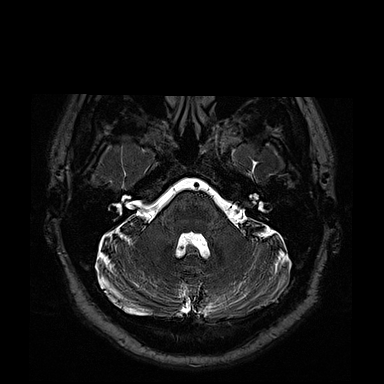
Axial MRI of the internal auditory canals at 3 T in a man, from routine clinical care. The patient's right is on the left of the image.
Heavily T2-weighted, slice 27 of 56 (counted upward, 0.6 mm apart).
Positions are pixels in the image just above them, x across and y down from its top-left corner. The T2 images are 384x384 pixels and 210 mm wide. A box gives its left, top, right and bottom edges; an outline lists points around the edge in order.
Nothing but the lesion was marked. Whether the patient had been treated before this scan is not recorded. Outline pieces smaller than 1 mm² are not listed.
There is a left-sided vestibular schwannoma, box [242, 201, 252, 207]. It measures 6 x 3.8 mm on this slice (longest diameter and the width at right angles to it).
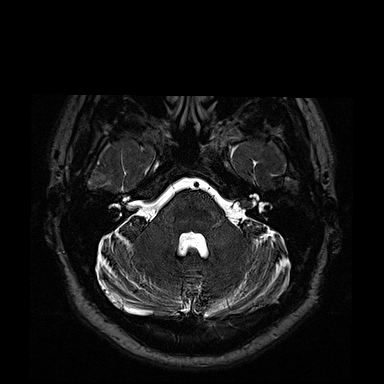
Slice 29 of 56.
Schwannoma, box [240, 198, 252, 209]. It measures 7.3 x 6.8 mm on this slice (longest diameter and the width at right angles to it). Its signal is lower than that of CSF on this sequence.
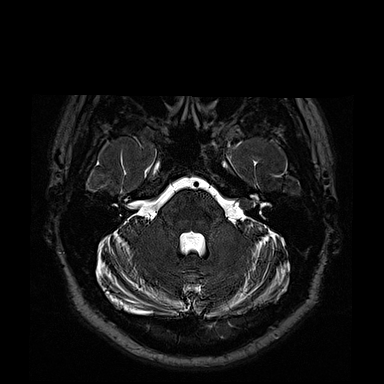
Slice 31 of 56.
Schwannoma, box [239, 198, 253, 211]. It measures 8.1 x 7.8 mm on this slice (longest diameter and the width at right angles to it). It is darker than the cerebrospinal fluid.
These levels pass through the lower part of a left vestibular schwannoma that spans 7.1 mm from bottom to top.